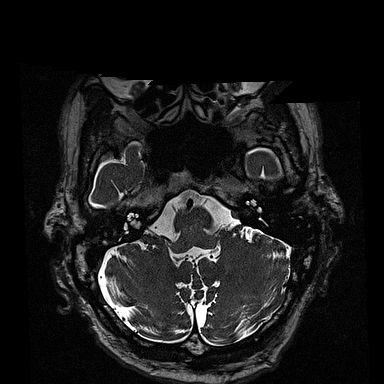
Axial 3 T MRI through the temporal bones and posterior fossa of a man; standard radiological display.
Heavily T2-weighted, slice 30 of 72 (counted upward, 0.5 mm apart).
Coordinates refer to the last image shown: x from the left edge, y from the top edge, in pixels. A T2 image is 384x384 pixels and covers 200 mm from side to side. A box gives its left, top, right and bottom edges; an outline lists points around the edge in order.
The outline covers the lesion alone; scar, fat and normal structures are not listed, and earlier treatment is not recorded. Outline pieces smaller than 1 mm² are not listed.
On the patient's left side there is a vestibular schwannoma: 2 parts, box (x1=231 y1=210 x2=239 y2=218); box (x1=243 y1=210 x2=248 y2=214).
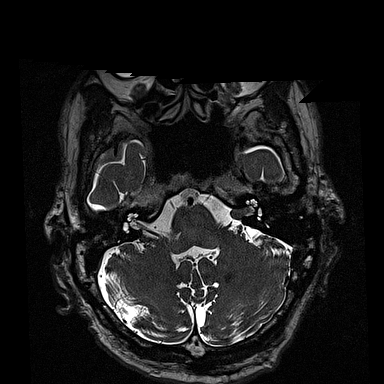
Slice 32 of 72.
The tumor on this image: outline (249,207), (246,207), (244,209), (232,209), (231,210), (231,218), (234,218), (236,220), (242,220), (243,216), (246,215), (250,211). It measures 11 x 7.5 mm on this slice (longest diameter and the width at right angles to it). Compared with the bright fluid it appears gray.
These levels pass through the lower part of a left vestibular schwannoma that spans 6.5 mm from bottom to top.